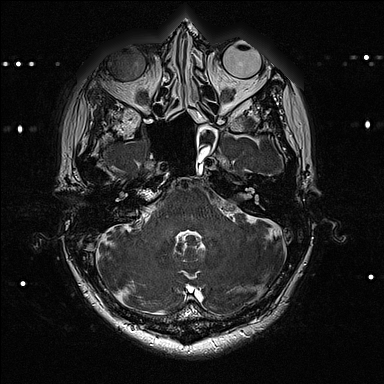
68-year-old female patient. Axial 1.5 T MRI through the skull base and posterior fossa, done to plan Gamma Knife treatment; right side of the patient on the left.
T2-weighted 3D turbo spin-echo image, slice 21/40 from the bottom; slice spacing 1.5 mm.
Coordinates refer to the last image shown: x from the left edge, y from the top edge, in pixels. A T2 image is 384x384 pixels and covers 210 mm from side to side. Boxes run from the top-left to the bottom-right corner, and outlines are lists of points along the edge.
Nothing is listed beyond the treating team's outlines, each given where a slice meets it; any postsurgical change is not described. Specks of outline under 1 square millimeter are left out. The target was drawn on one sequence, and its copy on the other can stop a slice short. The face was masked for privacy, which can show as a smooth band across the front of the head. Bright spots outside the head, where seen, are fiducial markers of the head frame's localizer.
On the patient's left side there is a vestibular schwannoma: outline (242,200), (237,209), (234,211), (228,211), (223,207), (222,201), (226,200), (231,197), (237,196). Longest in-plane diameter 11 mm, perpendicular width 7.9 mm. Compared with the bright fluid it appears gray.
Left cochlea: box (x1=245 y1=187 x2=255 y2=194).
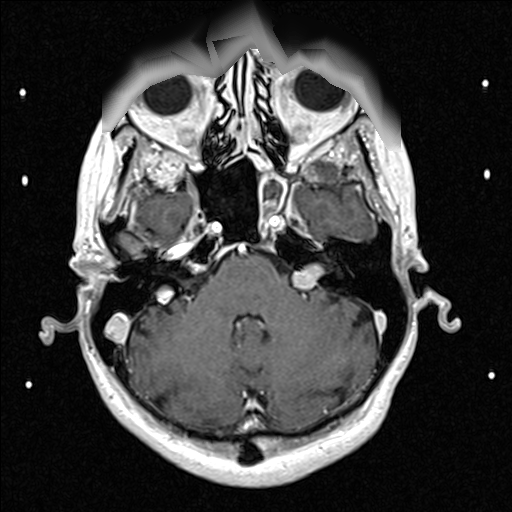
Nearly the same level, contrast-enhanced T1-weighted 3D gradient-echo, slice 40/120.
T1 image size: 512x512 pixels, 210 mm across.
Schwannoma, outline (294,283), (293,279), (294,274), (297,272), (301,272), (305,268), (310,266), (318,265), (321,268), (324,271), (323,273), (316,280), (315,285), (311,288), (301,288), (297,287). Longest in-plane diameter 13 mm, perpendicular width 8.7 mm. The lesion enhances fairly homogeneously.
Left cochlea: box (x1=325 y1=257 x2=337 y2=265).
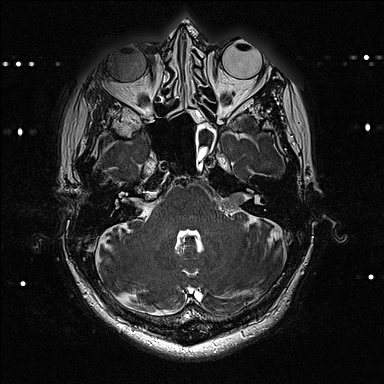
T2-weighted 3D turbo spin-echo, one slice higher (22/40).
Schwannoma, outline (246,198), (237,210), (233,212), (228,213), (224,211), (221,206), (220,202), (222,199), (228,197), (235,193), (242,194). Longest in-plane diameter 15 mm, perpendicular width 9.6 mm.
Left cochlea: box (x1=246 y1=188 x2=254 y2=193).
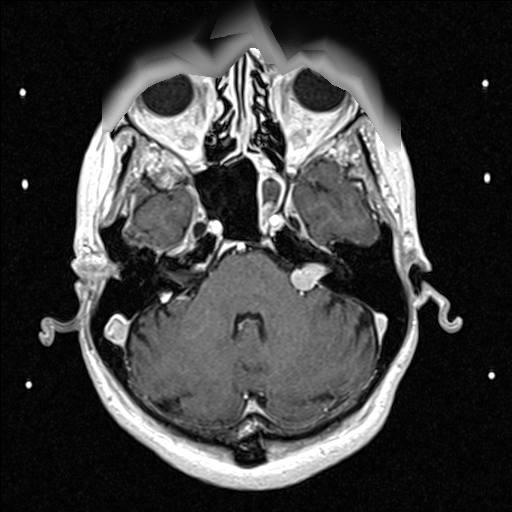
Nearly the same level, contrast-enhanced T1-weighted 3D gradient-echo, slice 41/120.
Schwannoma, outline (325,267), (327,270), (327,272), (310,289), (301,291), (296,288), (292,282), (291,276), (295,271), (301,270), (307,265), (311,264), (316,264). Longest in-plane diameter 15 mm, perpendicular width 10 mm.
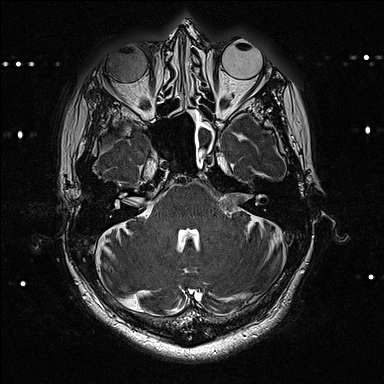
T2-weighted 3D turbo spin-echo, one slice higher (23/40).
Schwannoma, outline (247,196), (246,199), (239,203), (237,209), (233,212), (226,212), (222,209), (220,206), (220,201), (221,199), (227,194), (234,193), (244,194). Longest in-plane diameter 16 mm, perpendicular width 10 mm.
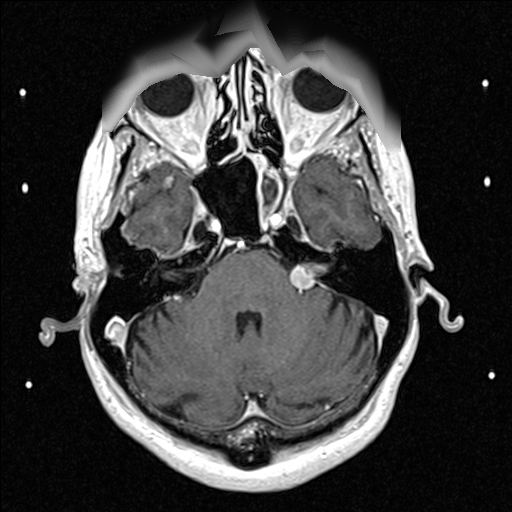
Nearly the same level, contrast-enhanced T1-weighted 3D gradient-echo, slice 42/120.
Schwannoma, outline (327,267), (326,272), (323,274), (315,277), (313,285), (308,289), (298,288), (292,284), (291,281), (291,275), (292,272), (297,266), (300,265), (310,263), (321,265). Longest in-plane diameter 16 mm, perpendicular width 10 mm. It enhances unevenly, with darker areas inside.
Left vestibular schwannoma, 16 x 10 mm at its widest on T1, 12 mm craniocaudally; volume 0.61 cm³.
The shortest distance from the tumor to the cochlea, over all slices, is 2.8 mm.